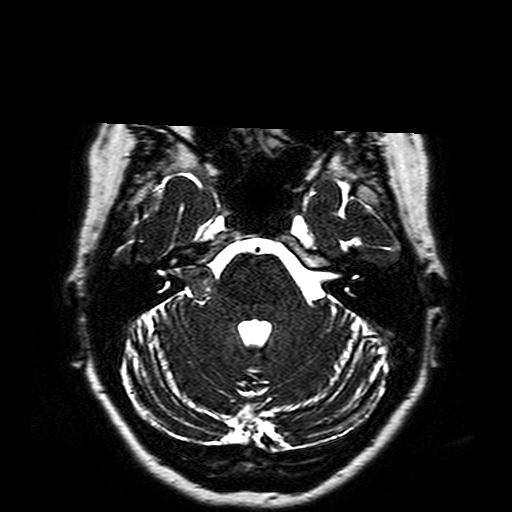
Routine MRI of the internal auditory meatuses and cerebellopontine angles, axial plane, 1.5 T, woman. The patient's left is on the viewer's right.
Heavily T2-weighted image, slice 35/72 from the bottom; slice spacing 0.6 mm.
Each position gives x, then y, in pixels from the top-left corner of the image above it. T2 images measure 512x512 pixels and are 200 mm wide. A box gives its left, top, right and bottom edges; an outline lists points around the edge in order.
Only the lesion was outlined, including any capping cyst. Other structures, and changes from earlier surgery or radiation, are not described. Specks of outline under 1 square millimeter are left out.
Right acoustic neuroma (vestibular schwannoma): box (x1=181 y1=266 x2=218 y2=300). It measures 16 x 13 mm on this slice (longest diameter and the width at right angles to it). It is darker than the cerebrospinal fluid.
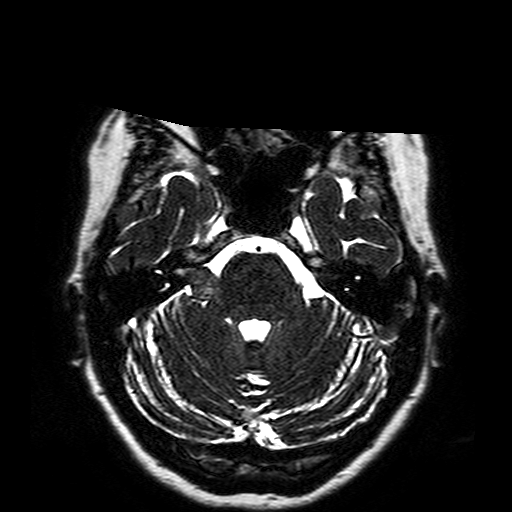
Slice 37 of 72.
The tumor on this image: box (x1=185 y1=267 x2=223 y2=302). It measures 17 x 13 mm on this slice (longest diameter and the width at right angles to it).
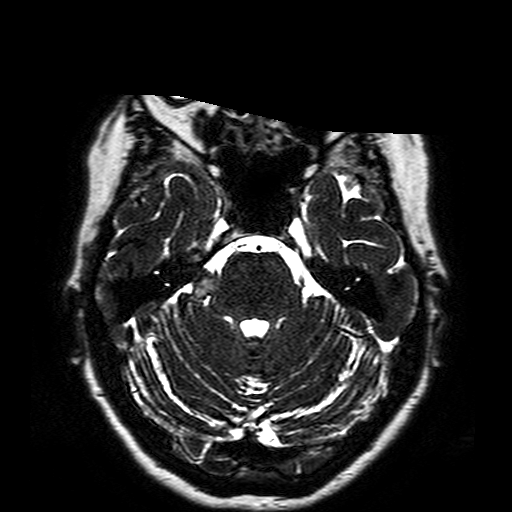
Slice 39 of 72.
The tumor on this image: box (x1=193 y1=269 x2=220 y2=299). It measures 12 x 11 mm on this slice (longest diameter and the width at right angles to it).
These levels pass through the middle part of the tumor, which is 11 mm tall in all.